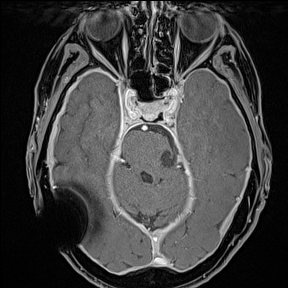
Axial 3 T MRI through the temporal bones and posterior fossa of a female patient; standard radiological display.
Contrast-enhanced T1-weighted image, slice 33/44 from the bottom; slice spacing 1 mm.
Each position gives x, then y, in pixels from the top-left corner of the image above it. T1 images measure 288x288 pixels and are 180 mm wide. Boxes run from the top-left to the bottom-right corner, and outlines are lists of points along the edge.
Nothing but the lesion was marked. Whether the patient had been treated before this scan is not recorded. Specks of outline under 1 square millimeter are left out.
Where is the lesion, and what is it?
There is a left-sided vestibular schwannoma, 2 parts, box left=162, top=149, right=173, bottom=167; box left=177, top=154, right=181, bottom=163.
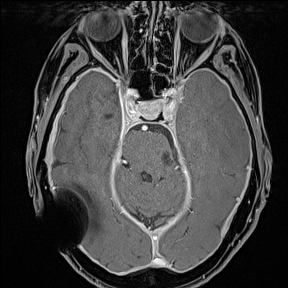
1 mm higher: slice 34/44.
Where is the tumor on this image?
Schwannoma, box left=162, top=152, right=173, bottom=167. It measures 10 x 6.8 mm on this slice (longest diameter and the width at right angles to it).
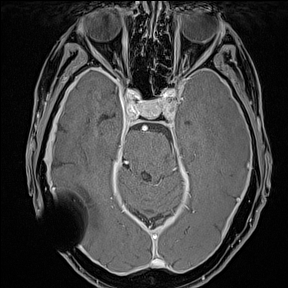
1 mm higher: slice 35/44.
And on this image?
Schwannoma, box left=164, top=155, right=171, bottom=163. It measures 5.2 x 4.7 mm on this slice (longest diameter and the width at right angles to it). This slice clips the upper edge of the tumor.
These levels pass through the upper part of a left vestibular schwannoma that spans 24 mm from bottom to top.